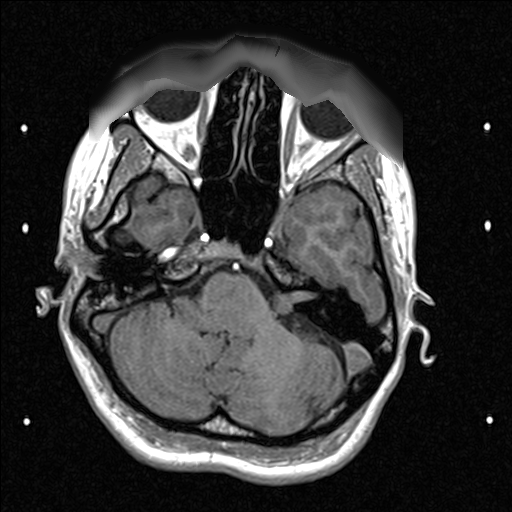
41-year-old woman. Axial 1.5 T MRI through the skull base and posterior fossa, done to plan Gamma Knife treatment; right side of the patient on the left.
T1-weighted image, slice 36/120 from the bottom; slice spacing 1.5 mm.
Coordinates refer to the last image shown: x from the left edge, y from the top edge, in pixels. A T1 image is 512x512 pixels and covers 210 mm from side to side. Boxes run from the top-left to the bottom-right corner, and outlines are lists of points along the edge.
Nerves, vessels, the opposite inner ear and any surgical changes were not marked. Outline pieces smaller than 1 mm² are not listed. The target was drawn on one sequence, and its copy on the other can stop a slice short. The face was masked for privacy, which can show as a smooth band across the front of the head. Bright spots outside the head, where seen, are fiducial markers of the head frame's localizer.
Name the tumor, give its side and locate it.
Vestibular schwannoma (acoustic neuroma) on the left, box {"left": 273, "top": 291, "right": 311, "bottom": 315}. It measures 16 x 9.2 mm on this slice (longest diameter and the width at right angles to it).
The tumor is at its widest on T1 slice 36: 16 x 9.2 mm. Over all slices it is 10 mm tall, with a volume of 0.71 cm³.